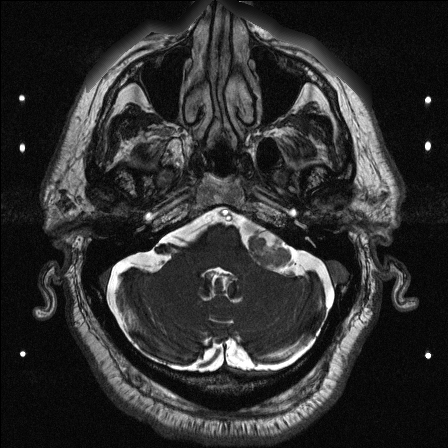
Axial MRI of the head at 1.5 T in a 69-year-old male patient, acquired for Gamma Knife radiosurgery planning. The patient's right is on the left of the image.
Slice 24 of 80, CISS (1.5 mm spacing, numbered from below).
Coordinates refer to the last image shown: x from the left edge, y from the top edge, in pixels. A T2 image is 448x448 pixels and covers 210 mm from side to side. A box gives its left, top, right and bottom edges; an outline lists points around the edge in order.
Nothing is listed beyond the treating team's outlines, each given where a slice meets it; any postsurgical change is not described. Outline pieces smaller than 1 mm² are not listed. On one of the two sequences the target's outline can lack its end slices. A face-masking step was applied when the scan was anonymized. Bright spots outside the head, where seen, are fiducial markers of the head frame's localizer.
On the patient's left side there is an acoustic neuroma (vestibular schwannoma): outline [288,260], [285,264], [278,269], [267,269], [254,259], [250,249], [250,239], [255,235], [258,235], [259,238], [264,239], [268,246], [273,245], [276,238], [289,253]. On this slice it is 20 mm along its longest axis and 14 mm across. Compared with the bright fluid it appears gray.
Cochlea on the left, box {"left": 293, "top": 220, "right": 300, "bottom": 225}.
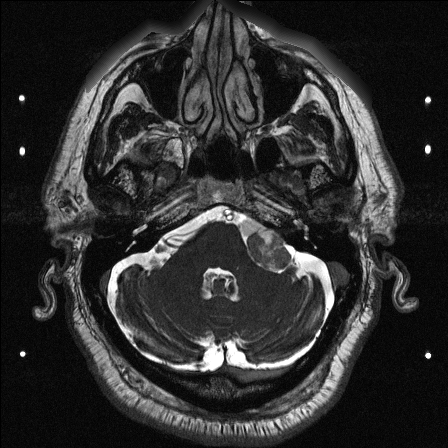
Next slice up, CISS (25 of 80).
The tumor on this image: outline [286,266], [272,271], [260,264], [250,253], [248,244], [250,237], [255,233], [259,233], [260,238], [264,239], [268,244], [270,243], [273,236], [279,236], [283,241], [290,256]. On this slice it is 22 mm along its longest axis and 16 mm across. Compared with the bright fluid it appears gray.
Cochlea on the left, box {"left": 293, "top": 218, "right": 305, "bottom": 230}.
These levels pass through the lower part of a left acoustic neuroma (vestibular schwannoma) that spans 18 mm from bottom to top.
The shortest distance from the tumor to the cochlea, over all slices, is 2.3 mm.